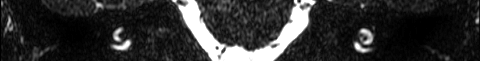
Routine clinical MRI of the inner ear region (coronal, 3 T), female patient; right side of the patient on the left.
Slice 26 of 75, T2-weighted (0.3 mm spacing, numbered from anterior to posterior).
FINDINGS:
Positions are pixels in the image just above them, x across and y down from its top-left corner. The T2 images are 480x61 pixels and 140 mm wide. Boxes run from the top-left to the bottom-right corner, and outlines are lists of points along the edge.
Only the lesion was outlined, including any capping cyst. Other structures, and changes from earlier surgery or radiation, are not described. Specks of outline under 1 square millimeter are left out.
Vestibular schwannoma on the right, box x1=119, y1=30, x2=135, y2=38. Longest in-plane diameter 4.9 mm, perpendicular width 2.4 mm.
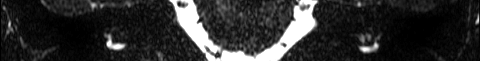
Slice 30 of 75.
Schwannoma, box x1=117, y1=30, x2=142, y2=38. Longest in-plane diameter 7.5 mm, perpendicular width 2.6 mm.
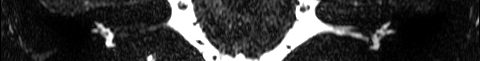
Slice 34 of 75.
Schwannoma, outline (x=146, y=23), (x=141, y=22), (x=139, y=24), (x=122, y=25), (x=121, y=26), (x=122, y=31), (x=118, y=34), (x=118, y=36), (x=120, y=38), (x=126, y=38), (x=128, y=36), (x=138, y=36), (x=140, y=34), (x=145, y=34), (x=145, y=32), (x=146, y=32), (x=146, y=29), (x=145, y=29). Longest in-plane diameter 9 mm, perpendicular width 5.1 mm.
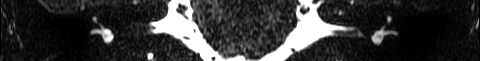
Slice 38 of 75.
Schwannoma, box x1=125, y1=22, x2=150, y2=36. Longest in-plane diameter 7.8 mm, perpendicular width 5.3 mm.
Impression:
Largest coronal size 9 x 5.1 mm, anteroposterior extent 7.6 mm, volume 0.09 cm³ (from the outlines on all slices).